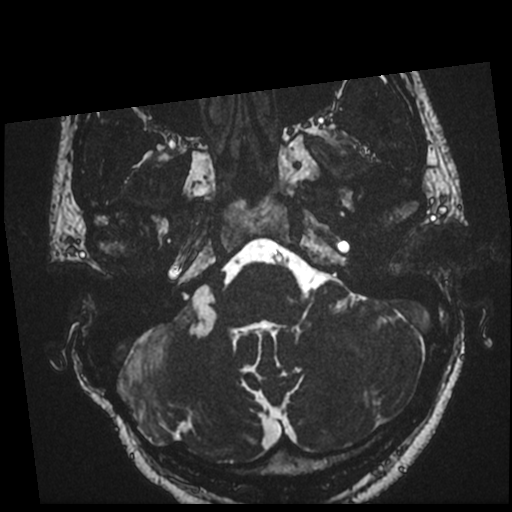
Axial MRI of the internal auditory canals at 1.5 T in a male patient, from routine clinical care. The patient's right is on the left of the image.
Slice 29 of 84, FIESTA (0.4 mm spacing, numbered from below).
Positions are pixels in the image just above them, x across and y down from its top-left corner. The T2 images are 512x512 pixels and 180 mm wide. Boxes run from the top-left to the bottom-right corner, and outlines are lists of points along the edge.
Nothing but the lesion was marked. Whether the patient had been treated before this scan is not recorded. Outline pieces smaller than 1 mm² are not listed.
Right acoustic neuroma (vestibular schwannoma): outline [224,271], [215,273], [210,281], [204,281], [194,291], [191,304], [197,314], [197,322], [188,328], [191,335], [206,336], [215,328], [218,314], [210,306], [210,302], [217,301], [222,296], [226,277]. Longest in-plane diameter 25 mm, perpendicular width 12 mm.
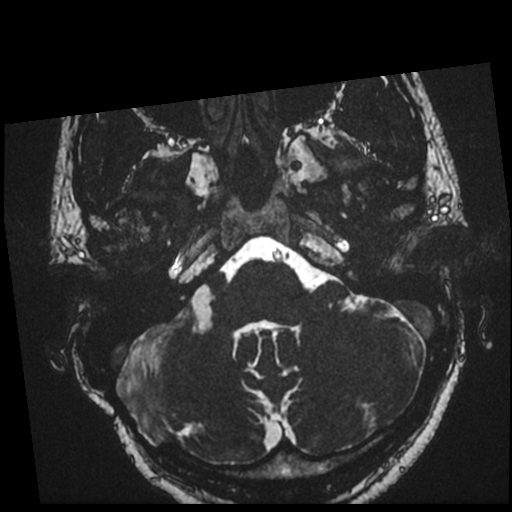
1.2 mm higher: slice 32/84.
Tumor: outline [222,271], [215,271], [207,277], [196,289], [191,299], [190,305], [193,307], [195,317], [197,318], [193,327], [195,334], [204,336], [215,327], [211,320], [214,310], [210,303], [224,292], [227,280], [225,273]. Longest in-plane diameter 24 mm, perpendicular width 12 mm.
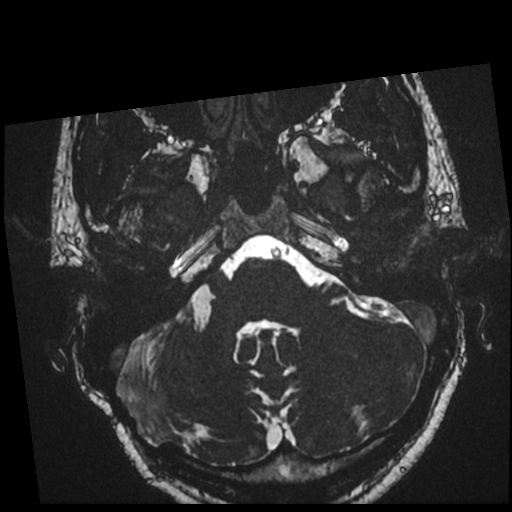
1.2 mm higher: slice 35/84.
Tumor: outline [223,270], [214,271], [207,276], [203,285], [192,295], [194,315], [196,317], [193,324], [193,330], [197,333], [203,333], [205,331], [206,324], [209,322], [212,315], [211,302], [218,296], [221,296], [228,288], [230,280]. Longest in-plane diameter 24 mm, perpendicular width 11 mm.
These levels pass through the middle part of a right acoustic neuroma (vestibular schwannoma) that spans 15 mm from bottom to top.